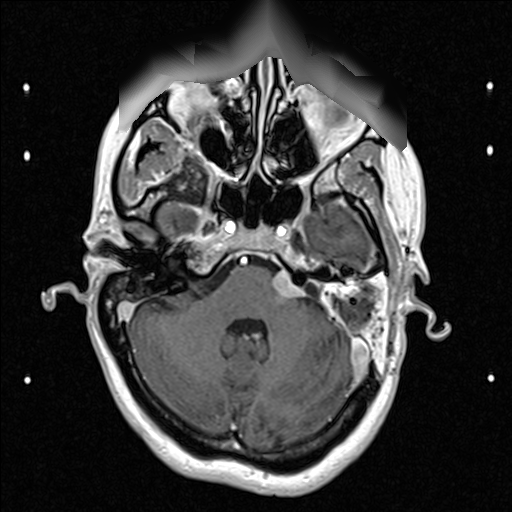
MRI through the posterior fossa, axial plane, 1.5 T. 40-year-old female patient; planning study for stereotactic radiosurgery. Anterior is up and the patient's left is on the viewer's right.
Slice 31 of 120, post-gadolinium T1-weighted (1.5 mm spacing, numbered from below).
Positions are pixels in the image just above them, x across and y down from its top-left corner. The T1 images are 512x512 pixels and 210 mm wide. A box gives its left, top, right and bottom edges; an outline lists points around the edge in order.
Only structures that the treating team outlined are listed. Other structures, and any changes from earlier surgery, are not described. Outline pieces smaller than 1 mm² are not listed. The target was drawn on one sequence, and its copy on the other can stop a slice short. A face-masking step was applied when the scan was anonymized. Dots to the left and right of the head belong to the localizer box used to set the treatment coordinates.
On the patient's left side there is a vestibular schwannoma: outline (306 295), (303 296), (291 298), (284 296), (275 289), (272 283), (272 279), (282 270), (285 271), (292 284), (305 293). It measures 15 x 9.5 mm on this slice (longest diameter and the width at right angles to it). The lesion enhances fairly homogeneously.
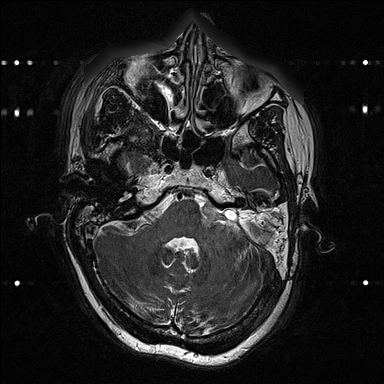
The matching high-resolution T2-weighted slice (19 of 40).
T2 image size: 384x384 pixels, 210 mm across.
Schwannoma, outline (225 219), (218 220), (214 222), (208 221), (202 216), (201 208), (208 201), (210 202), (216 211), (225 218). It measures 15 x 10 mm on this slice (longest diameter and the width at right angles to it). Compared with the bright fluid it appears gray.
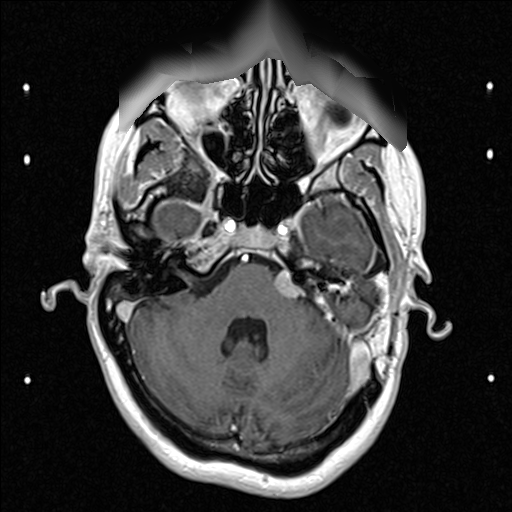
Slice 32 of 120, post-gadolinium T1-weighted.
Schwannoma, outline (278 274), (283 270), (287 270), (290 273), (292 279), (295 284), (301 287), (306 295), (304 296), (288 297), (278 291), (274 284), (274 281). It measures 14 x 8.9 mm on this slice (longest diameter and the width at right angles to it). It enhances strongly and fairly evenly.
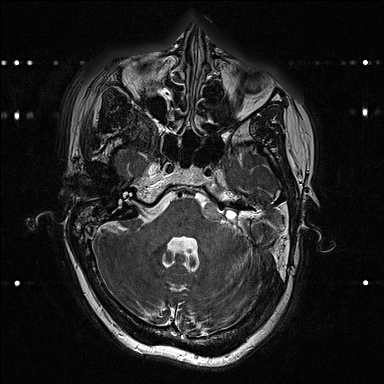
The matching high-resolution T2-weighted slice (20 of 40).
Schwannoma, outline (226 219), (225 220), (211 220), (204 215), (202 211), (202 208), (205 203), (209 200), (211 200), (214 204), (218 211), (223 214). It measures 14 x 9.7 mm on this slice (longest diameter and the width at right angles to it). Its signal is lower than that of CSF on this sequence.
These levels pass through the upper part of the tumor, which is 18 mm tall in all.